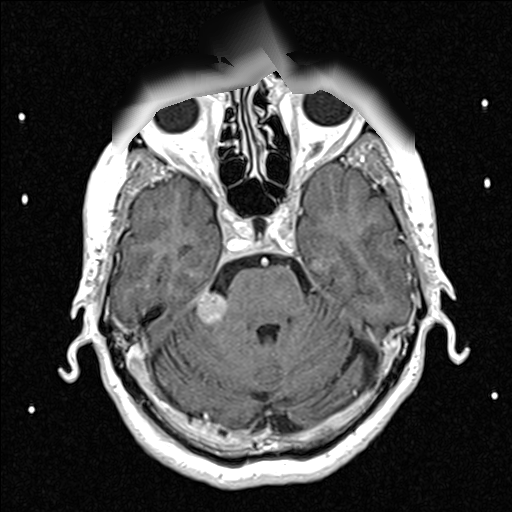
77-year-old female patient. Axial 1.5 T MRI through the skull base and posterior fossa, done to plan Gamma Knife treatment; right side of the patient on the left.
Slice 43 of 120, contrast-enhanced T1-weighted (1.5 mm spacing, numbered from below).
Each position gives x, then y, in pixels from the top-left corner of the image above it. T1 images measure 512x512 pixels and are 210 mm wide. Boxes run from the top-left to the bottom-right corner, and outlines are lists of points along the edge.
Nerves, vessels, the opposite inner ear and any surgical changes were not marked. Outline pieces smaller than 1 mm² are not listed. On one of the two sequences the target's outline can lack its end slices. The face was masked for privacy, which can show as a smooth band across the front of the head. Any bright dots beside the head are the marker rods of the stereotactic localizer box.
Right vestibular schwannoma: outline (215,327), (209,327), (202,320), (199,309), (203,297), (210,294), (220,296), (226,301), (228,305), (219,324). Longest in-plane diameter 14 mm, perpendicular width 11 mm. It enhances strongly and fairly evenly.
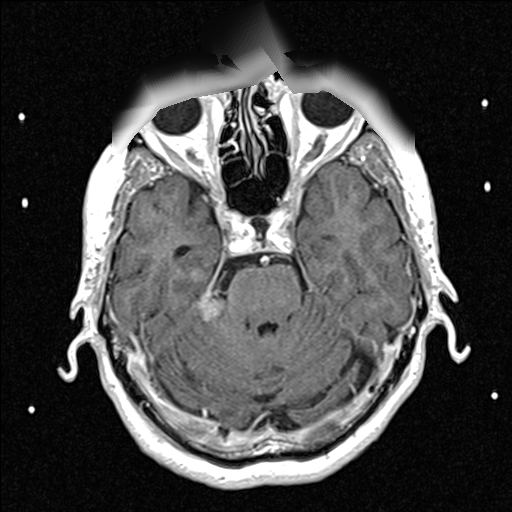
Next slice up, contrast-enhanced T1-weighted (44 of 120).
Tumor: outline (222,306), (218,314), (210,318), (208,321), (204,320), (202,310), (198,307), (198,304), (203,299), (210,298), (215,300). Longest in-plane diameter 9.9 mm, perpendicular width 9.5 mm. It enhances and is brighter than brain. This is the highest slice with a tumor outline.
These levels pass through the upper part of a right vestibular schwannoma that spans 18 mm from bottom to top.